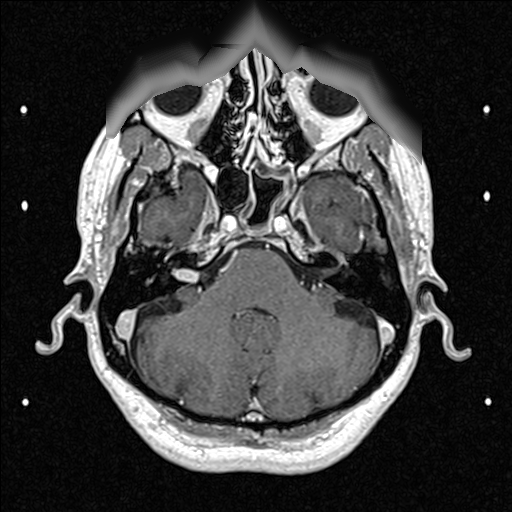
46-year-old male patient. Axial 1.5 T MRI through the skull base and posterior fossa, done to plan Gamma Knife treatment; right side of the patient on the left.
Contrast-enhanced T1-weighted 3D gradient-echo, slice 55 of 160 (counted upward, 1 mm apart).
FINDINGS:
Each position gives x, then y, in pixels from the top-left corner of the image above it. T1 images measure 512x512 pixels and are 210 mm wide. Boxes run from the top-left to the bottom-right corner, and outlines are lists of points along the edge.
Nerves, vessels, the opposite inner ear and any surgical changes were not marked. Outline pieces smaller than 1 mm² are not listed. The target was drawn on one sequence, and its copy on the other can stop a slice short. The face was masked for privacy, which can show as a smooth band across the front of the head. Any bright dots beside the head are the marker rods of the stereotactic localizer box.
Vestibular schwannoma on the right, box x1=172, y1=269, x2=200, y2=283. On this slice it is 12 mm along its longest axis and 5.7 mm across. Enhancement is strong and mostly uniform.
Cochlea on the right, box x1=167, y1=261, x2=180, y2=270.
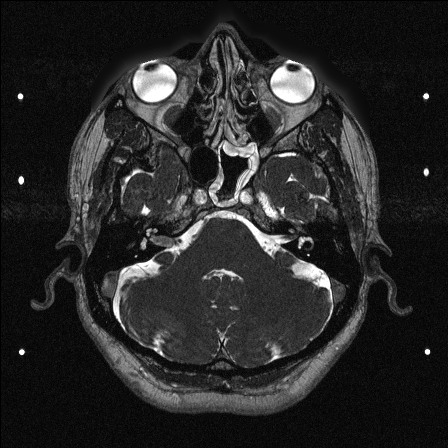
The matching thin-slice T2-weighted CISS slice (15 of 80).
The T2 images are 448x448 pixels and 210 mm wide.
Schwannoma, box x1=150, y1=235, x2=175, y2=248. On this slice it is 12 mm along its longest axis and 5.7 mm across. Compared with the bright fluid it appears gray.
Cochlea on the right, box x1=146, y1=228, x2=158, y2=236.
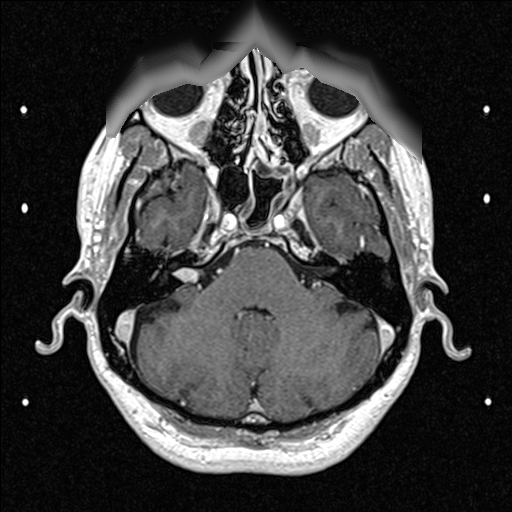
Slice 56 of 160, contrast-enhanced T1-weighted 3D gradient-echo.
Schwannoma, box x1=173, y1=268, x2=200, y2=283. On this slice it is 11 mm along its longest axis and 6.4 mm across. It enhances strongly and fairly evenly.
Cochlea on the right, box x1=168, y1=261, x2=178, y2=270.
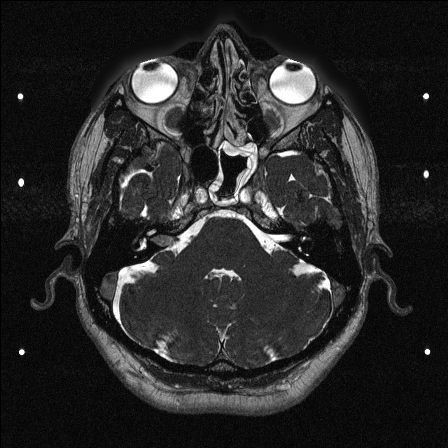
The matching thin-slice T2-weighted CISS slice (16 of 80).
Schwannoma, box x1=151, y1=235, x2=175, y2=248. On this slice it is 11 mm along its longest axis and 6.4 mm across.
Cochlea on the right, box x1=147, y1=229, x2=156, y2=236.
IMPRESSION:
These levels pass through the middle part of a right vestibular schwannoma that spans 9 mm from bottom to top.
Over all slices, the tumor's outline comes within 1 mm of the cochlea's.